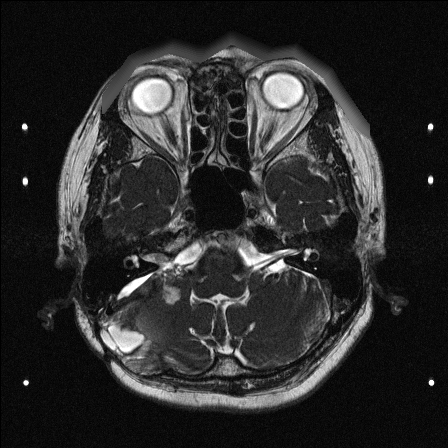
Stereotactic planning MRI (1.5 T), axial, 59-year-old woman. Standard radiological display.
Slice 37 of 80, CISS (1.5 mm spacing, numbered from below).
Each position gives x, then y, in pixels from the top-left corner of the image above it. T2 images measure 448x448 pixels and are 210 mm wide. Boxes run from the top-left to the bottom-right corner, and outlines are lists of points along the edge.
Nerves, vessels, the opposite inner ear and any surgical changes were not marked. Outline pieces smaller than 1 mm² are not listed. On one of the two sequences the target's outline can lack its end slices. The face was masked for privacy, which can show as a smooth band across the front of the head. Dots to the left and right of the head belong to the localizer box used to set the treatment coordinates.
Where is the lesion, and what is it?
Acoustic neuroma (vestibular schwannoma) on the right, outline (176 262), (173 265), (162 268), (154 261), (153 254), (164 254), (166 256), (170 258), (175 257), (176 258). It measures 11 x 6.7 mm on this slice (longest diameter and the width at right angles to it).
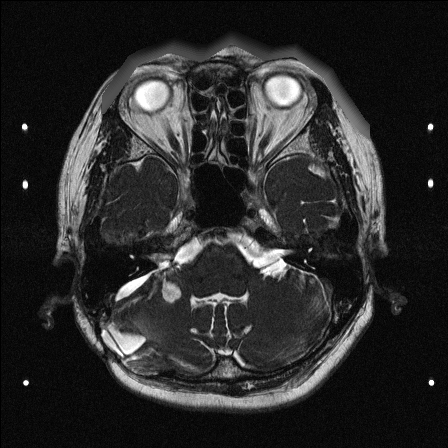
Next slice up, CISS (38 of 80).
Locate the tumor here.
The tumor on this image: outline (178 265), (175 268), (165 271), (158 268), (157 265), (151 256), (151 255), (155 253), (160 252), (175 254), (175 261), (178 262). It measures 14 x 9.1 mm on this slice (longest diameter and the width at right angles to it).
These levels pass through the lower part of the tumor, which is 12 mm tall in all.